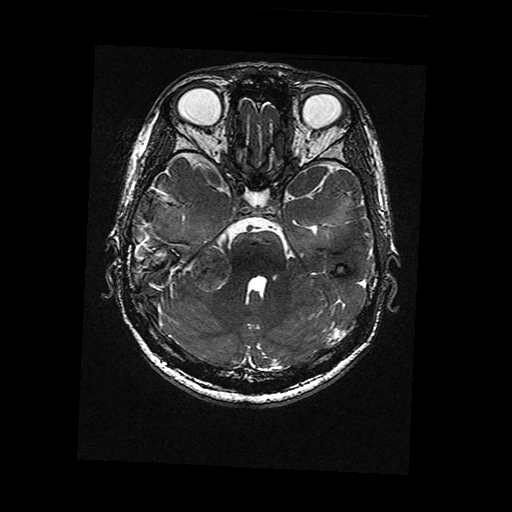
Routine MRI of the internal auditory meatuses and cerebellopontine angles, axial plane, 1.5 T, man. The patient's left is on the viewer's right.
Slice 112 of 144, high-resolution T2-weighted (FIESTA) (0.4 mm spacing, numbered from below).
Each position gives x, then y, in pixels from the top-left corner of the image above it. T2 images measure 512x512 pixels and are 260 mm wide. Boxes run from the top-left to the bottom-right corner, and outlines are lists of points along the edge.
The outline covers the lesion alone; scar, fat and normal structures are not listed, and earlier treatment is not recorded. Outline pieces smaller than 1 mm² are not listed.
Vestibular schwannoma (acoustic neuroma) on the right, outline (206,248), (200,253), (192,266), (191,280), (202,291), (218,292), (223,289), (229,281), (232,272), (232,264), (229,257), (222,249), (217,247). It measures 24 x 20 mm on this slice (longest diameter and the width at right angles to it). Compared with the bright fluid it appears gray.
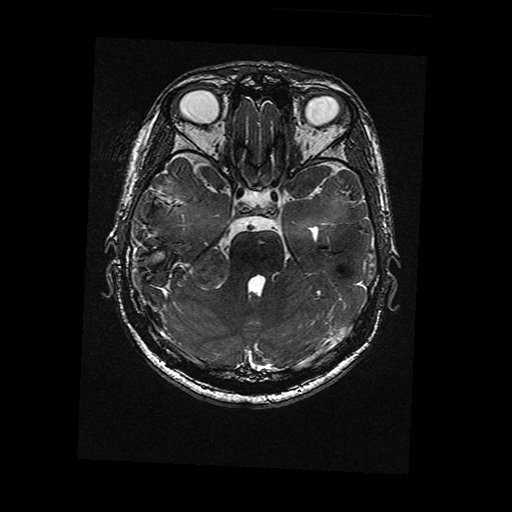
1.2 mm higher: slice 115/144.
Schwannoma, outline (210,249), (194,263), (192,267), (192,280), (201,288), (206,290), (216,290), (222,287), (227,281), (230,273), (230,264), (224,251), (219,249). It measures 22 x 19 mm on this slice (longest diameter and the width at right angles to it).
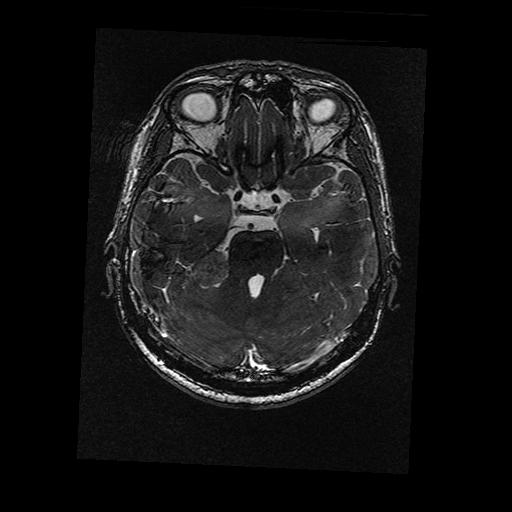
1.2 mm higher: slice 118/144.
Schwannoma, outline (221,253), (211,251), (199,261), (195,270), (196,285), (201,289), (208,289), (211,287), (224,285), (225,280), (227,280), (229,275), (229,267), (226,258). It measures 21 x 17 mm on this slice (longest diameter and the width at right angles to it). Its signal is lower than that of CSF on this sequence.
These levels pass through the upper part of the tumor, which is 24 mm tall in all.